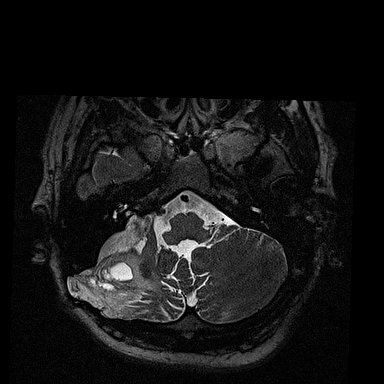
Routine MRI of the internal auditory meatuses and cerebellopontine angles, axial plane, 3 T, man. The patient's left is on the viewer's right.
Slice 16 of 56, T2-weighted 3D SPACE (0.5 mm spacing, numbered from below).
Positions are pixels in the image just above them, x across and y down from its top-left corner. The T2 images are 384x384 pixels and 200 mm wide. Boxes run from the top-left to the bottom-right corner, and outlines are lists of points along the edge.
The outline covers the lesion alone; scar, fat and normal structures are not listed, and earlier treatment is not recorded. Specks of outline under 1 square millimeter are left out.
Right vestibular schwannoma (acoustic neuroma): box {"x1": 157, "y1": 208, "x2": 165, "y2": 215}. Longest in-plane diameter 4.8 mm, perpendicular width 3.8 mm.
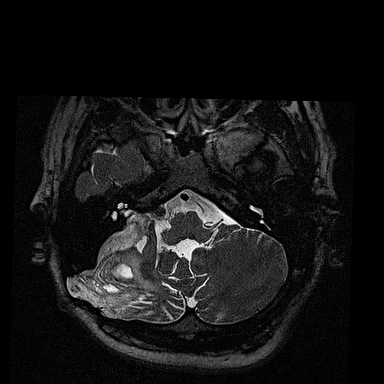
1 mm higher: slice 18/56.
Schwannoma, box {"x1": 155, "y1": 207, "x2": 165, "y2": 217}. Longest in-plane diameter 6 mm, perpendicular width 5.5 mm.
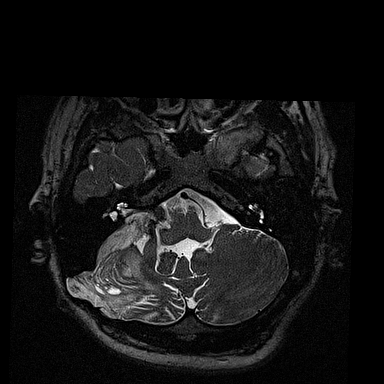
1 mm higher: slice 20/56.
Schwannoma, 2 parts, outline (145 209), (145 211), (148 211), (150 214), (152 214), (154 219), (157 220), (158 222), (164 222), (165 221), (166 216), (165 216), (165 211), (163 210), (163 208), (161 208), (161 207), (151 207), (149 209); box {"x1": 133, "y1": 210, "x2": 140, "y2": 213}. It is darker than the cerebrospinal fluid.
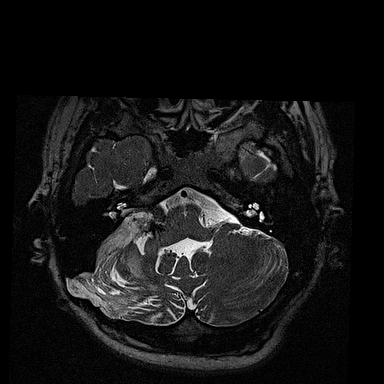
1 mm higher: slice 22/56.
Schwannoma, outline (165 222), (165 214), (159 206), (154 206), (152 208), (134 208), (133 209), (133 211), (141 211), (141 212), (151 213), (153 218), (157 222). Longest in-plane diameter 18 mm, perpendicular width 8 mm. Its signal is lower than that of CSF on this sequence.
These levels pass through the lower part of the tumor, which is 12 mm tall in all.